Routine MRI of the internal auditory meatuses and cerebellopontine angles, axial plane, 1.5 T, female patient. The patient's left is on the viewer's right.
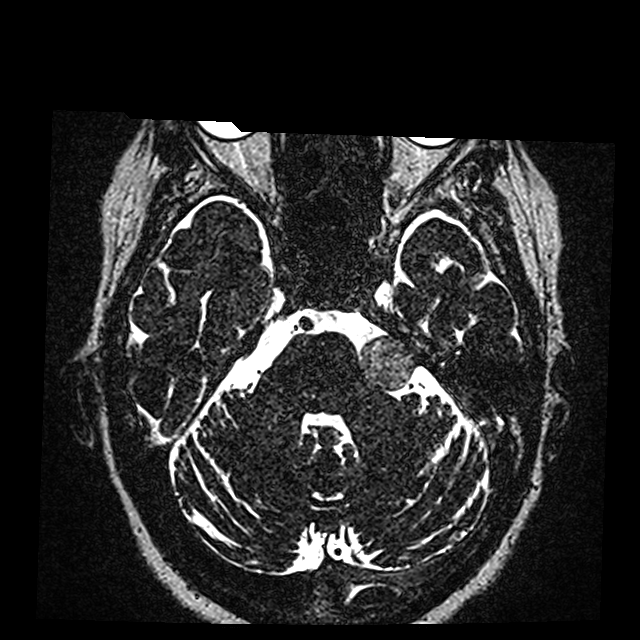
T2-weighted 3D SPACE image, slice 35/72 from the bottom; slice spacing 0.6 mm.
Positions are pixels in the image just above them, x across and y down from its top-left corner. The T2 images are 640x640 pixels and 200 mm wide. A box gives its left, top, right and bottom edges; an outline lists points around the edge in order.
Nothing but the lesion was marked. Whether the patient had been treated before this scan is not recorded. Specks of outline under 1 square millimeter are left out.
Left vestibular schwannoma: box [360, 336, 416, 390]. Longest in-plane diameter 18 mm, perpendicular width 17 mm. It is darker than the cerebrospinal fluid.
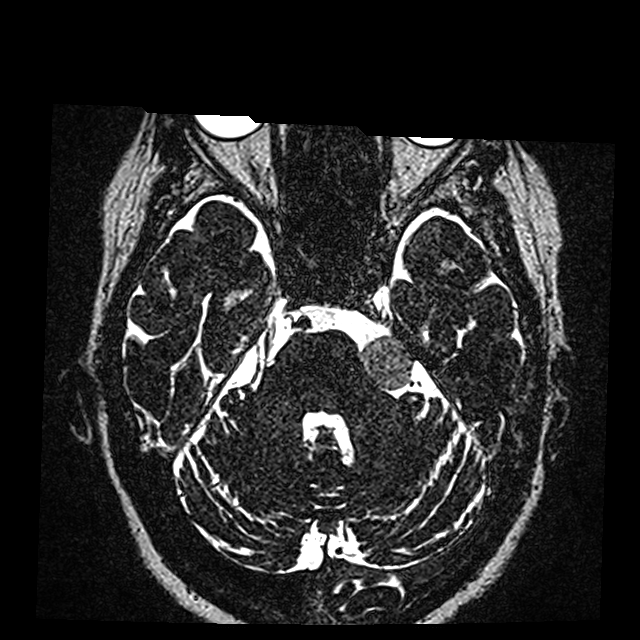
Slice 37 of 72.
Tumor: box [358, 336, 413, 390]. Longest in-plane diameter 18 mm, perpendicular width 16 mm. Its signal is lower than that of CSF on this sequence.
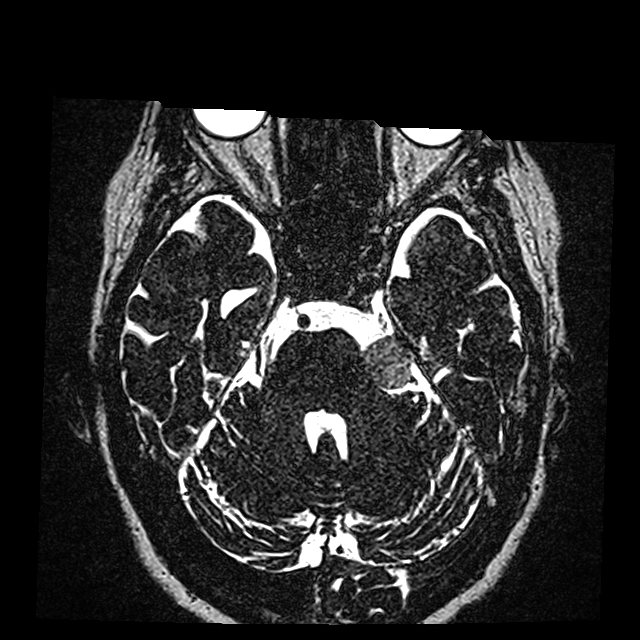
Slice 39 of 72.
Tumor: box [362, 336, 413, 389]. Longest in-plane diameter 17 mm, perpendicular width 16 mm.
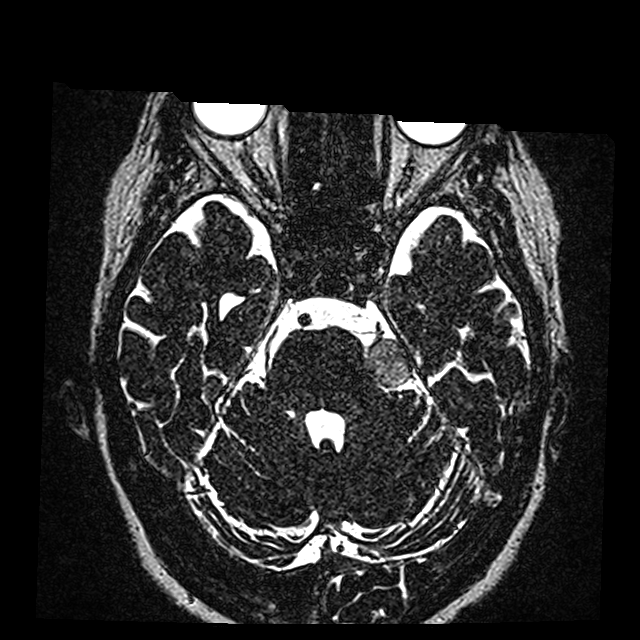
Slice 41 of 72.
Tumor: box [367, 339, 410, 387]. Longest in-plane diameter 16 mm, perpendicular width 13 mm. Compared with the bright fluid it appears gray.
These levels pass through the upper part of the tumor, which is 17 mm tall in all.